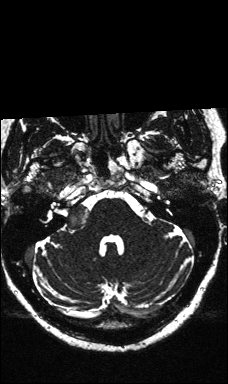
Axial MRI of the internal auditory canals at 1.5 T in a female patient, from routine clinical care. The patient's right is on the left of the image.
Slice 28 of 60, heavily T2-weighted 3D CISS (0.6 mm spacing, numbered from below).
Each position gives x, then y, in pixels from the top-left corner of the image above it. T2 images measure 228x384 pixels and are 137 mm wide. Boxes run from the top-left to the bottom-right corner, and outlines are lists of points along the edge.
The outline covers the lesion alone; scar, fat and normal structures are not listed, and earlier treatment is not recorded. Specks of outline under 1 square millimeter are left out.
Acoustic neuroma (vestibular schwannoma) on the right, box x1=67, y1=204, x2=90, y2=230. On this slice it is 17 mm along its longest axis and 13 mm across. Its signal is lower than that of CSF on this sequence.
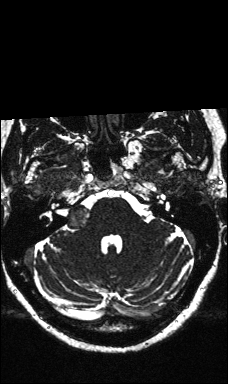
Slice 30 of 60.
Tumor: box x1=67, y1=205, x2=91, y2=230. On this slice it is 16 mm along its longest axis and 14 mm across. Its signal is lower than that of CSF on this sequence.
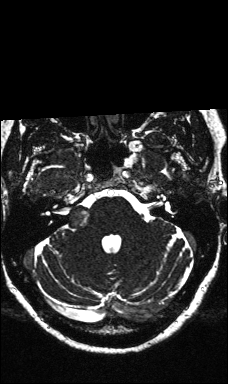
Slice 32 of 60.
Tumor: box x1=69, y1=205, x2=90, y2=229. On this slice it is 16 mm along its longest axis and 13 mm across.
These levels pass through the middle part of the tumor, which is 13 mm tall in all.